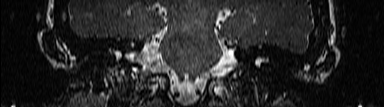
34-year-old male patient. Coronal views rebuilt from the axial 3D planning MRI (1.5 T), patient's right on the left.
High-resolution T2-weighted, coronal plane 1 of 3, front to back.
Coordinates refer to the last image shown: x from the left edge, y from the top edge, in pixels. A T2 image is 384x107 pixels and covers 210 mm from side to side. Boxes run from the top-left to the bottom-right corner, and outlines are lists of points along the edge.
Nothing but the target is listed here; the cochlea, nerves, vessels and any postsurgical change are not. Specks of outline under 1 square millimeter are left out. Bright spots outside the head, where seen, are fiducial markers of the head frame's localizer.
On the patient's right side there is a vestibular schwannoma: box {"x1": 133, "y1": 49, "x2": 160, "y2": 70}. Transverse 15 mm, craniocaudal 11 mm in this plane.
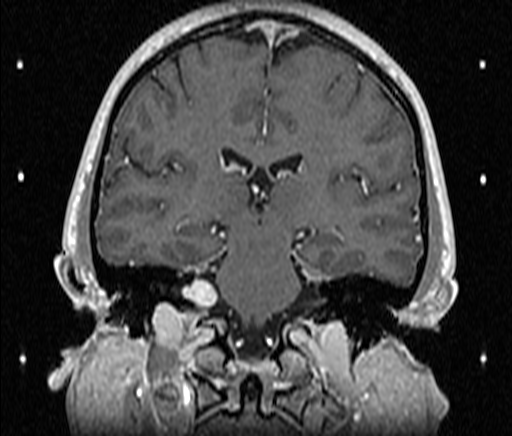
T1-weighted with contrast, same coronal plane.
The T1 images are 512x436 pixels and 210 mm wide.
Tumor: box {"x1": 182, "y1": 280, "x2": 218, "y2": 309}. Transverse 15 mm, craniocaudal 12 mm in this plane. The lesion enhances fairly homogeneously.
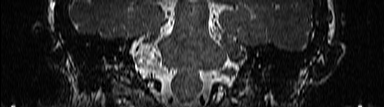
High-resolution T2-weighted, coronal plane 2 of 3, front to back.
Tumor: box {"x1": 134, "y1": 44, "x2": 162, "y2": 71}. Transverse 15 mm, craniocaudal 15 mm in this plane.
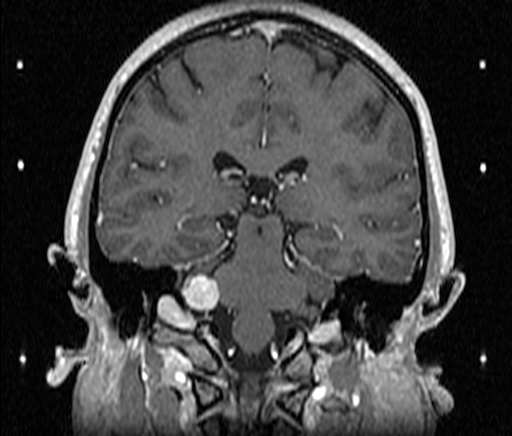
T1-weighted with contrast, same coronal plane.
Tumor: box {"x1": 183, "y1": 273, "x2": 220, "y2": 310}. Transverse 15 mm, craniocaudal 15 mm in this plane.
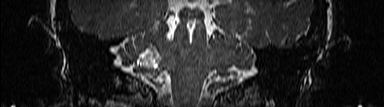
High-resolution T2-weighted, coronal plane 3 of 3, front to back.
Tumor: box {"x1": 139, "y1": 47, "x2": 160, "y2": 68}. Transverse 11 mm, craniocaudal 11 mm in this plane.
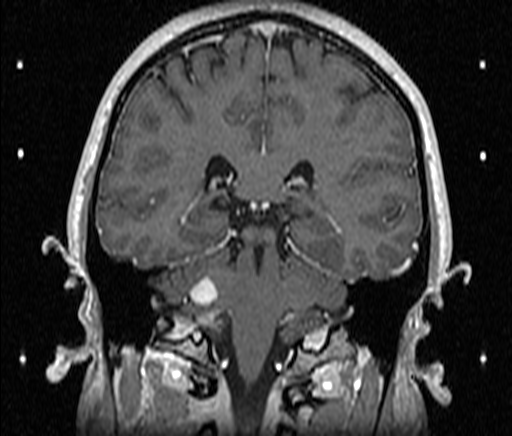
T1-weighted with contrast, same coronal plane.
Tumor: box {"x1": 190, "y1": 277, "x2": 218, "y2": 305}. Transverse 11 mm, craniocaudal 11 mm in this plane.
Overall extent on T1: 16 mm transverse, 20 mm anteroposterior, 15 mm craniocaudal. Volume 1.9 cm³.